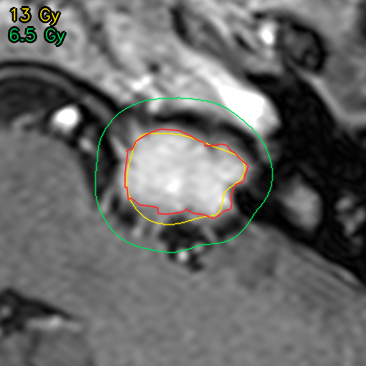
Radiosurgery plan review: outlines and dose lines on magnified axial MRI, field 50 mm wide, radiological orientation. 36-year-old man.
Lower level, contrast-enhanced T1-weighted.
FINDINGS:
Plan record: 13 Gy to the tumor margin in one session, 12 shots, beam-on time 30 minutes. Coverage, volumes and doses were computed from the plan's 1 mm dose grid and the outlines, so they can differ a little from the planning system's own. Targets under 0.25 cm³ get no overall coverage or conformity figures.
The red line is the outline of the target, a left vestibular schwannoma. The yellow line is the prescription isodose, 13 Gy, and the green line is half of it, 6.5 Gy. On this slice about 93% of the target is inside the prescription isodose.
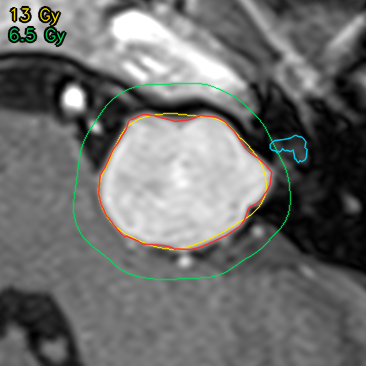
Level of the largest cross-section, contrast-enhanced T1-weighted.
Cyan: the left cochlea. On this slice about 97% of the target is inside the prescription isodose. Part of the cochlea is inside the 6.5 Gy line here.
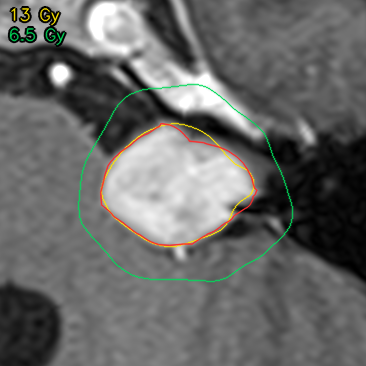
Upper level, contrast-enhanced T1-weighted.
On this slice about 97% of the target is inside the prescription isodose.
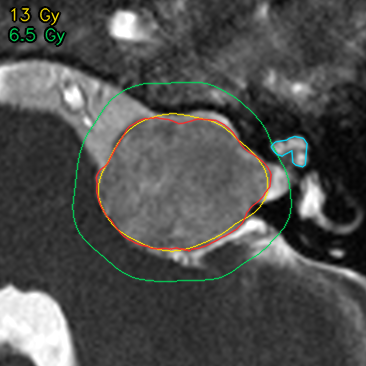
Thin-slice T2-weighted CISS, level of the cochlea.
On this slice about 97% of the target is inside the prescription isodose.
IMPRESSION:
The target volume is 3.2 cm³ and the prescription isodose volume is 3.3 cm³. Coverage is about 95% and selectivity about 0.93, for a Paddick conformity index of about 0.89. The gradient index is about 2.5. The maximum dose is about 24 Gy, so the prescription falls on the 55% isodose.
Over all its slices, the cochlea receives a mean dose of about 4.8 Gy and a maximum of about 7.8 Gy.